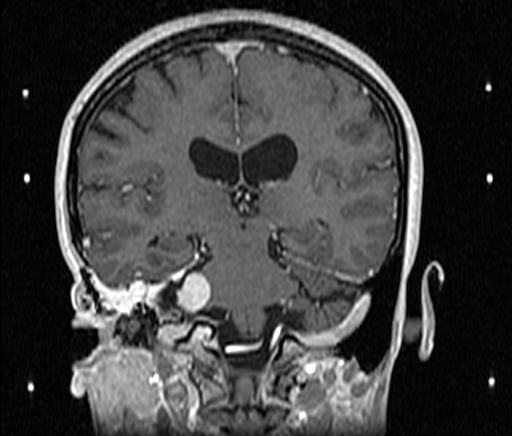
Coronal reformats of a 1.5 T MRI of the head in a 46-year-old woman, acquired in the axial plane for Gamma Knife radiosurgery planning. The head is up and the patient's right is on the left of the image.
Coronal view, post-gadolinium T1-weighted.
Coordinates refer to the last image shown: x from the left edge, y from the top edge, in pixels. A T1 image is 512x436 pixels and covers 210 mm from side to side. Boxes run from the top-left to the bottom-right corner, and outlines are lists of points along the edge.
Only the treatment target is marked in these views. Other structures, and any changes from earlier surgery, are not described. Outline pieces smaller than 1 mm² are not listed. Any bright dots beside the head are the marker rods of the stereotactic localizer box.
Vestibular schwannoma on the right, box left=177, top=270, right=211, bottom=313. It measures 14 mm from side to side and 18 mm from top to bottom in this plane. It enhances strongly and fairly evenly.
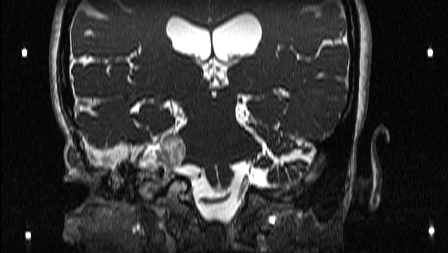
The same plane, CISS.
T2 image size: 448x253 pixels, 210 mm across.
Schwannoma, box left=156, top=134, right=186, bottom=170. It measures 14 mm from side to side and 17 mm from top to bottom in this plane. It is darker than the cerebrospinal fluid.
From the outlines on all axial T1 slices, the tumor spans 16 mm from side to side, 14 mm from front to back and 18 mm from bottom to top; its volume is 1.5 cm³.